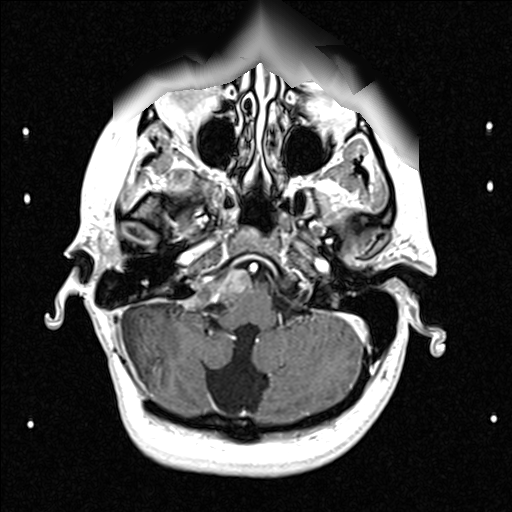
Axial MRI of the head at 1.5 T in a 42-year-old woman, acquired for Gamma Knife radiosurgery planning. The patient's right is on the left of the image.
Slice 34 of 120, T1-weighted with contrast (1.5 mm spacing, numbered from below).
FINDINGS:
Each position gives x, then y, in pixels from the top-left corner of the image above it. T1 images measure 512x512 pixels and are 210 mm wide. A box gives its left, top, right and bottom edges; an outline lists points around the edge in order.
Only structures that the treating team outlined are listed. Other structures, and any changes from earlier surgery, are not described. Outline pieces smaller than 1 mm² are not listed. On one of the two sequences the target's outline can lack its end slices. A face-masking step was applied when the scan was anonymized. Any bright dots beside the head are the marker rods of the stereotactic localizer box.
Vestibular schwannoma on the right, outline [248,272], [251,281], [250,287], [243,294], [239,302], [234,307], [229,308], [221,297], [216,298], [203,308], [194,311], [184,308], [184,303], [197,294], [196,290], [190,287], [194,280], [201,284], [224,278], [231,268]. Longest in-plane diameter 30 mm, perpendicular width 18 mm. It enhances unevenly, with darker areas inside.
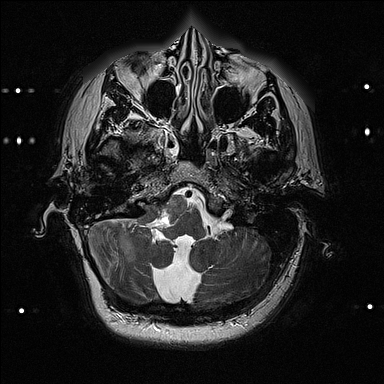
Thin-slice T2-weighted TSE image at about the same level (slice 17 of 40).
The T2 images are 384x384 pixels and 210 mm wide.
Schwannoma, outline [185,196], [187,208], [174,222], [171,223], [165,215], [145,225], [137,223], [138,218], [147,212], [142,208], [142,204], [155,205], [165,202], [173,193]. Longest in-plane diameter 30 mm, perpendicular width 18 mm. It is darker than the cerebrospinal fluid.
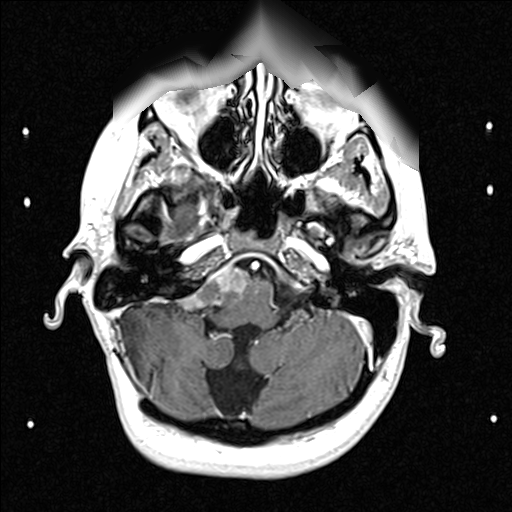
T1-weighted with contrast, one slice higher (35/120).
Schwannoma, outline [247,273], [248,286], [243,297], [226,305], [208,306], [191,311], [183,309], [179,302], [193,295], [214,276], [228,267], [243,268]. Longest in-plane diameter 31 mm, perpendicular width 14 mm. Enhancement is heterogeneous, with some poorly enhancing parts.
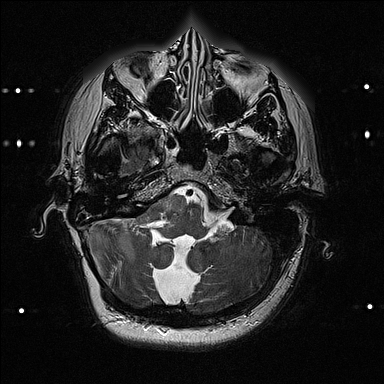
Thin-slice T2-weighted TSE image at about the same level (slice 18 of 40).
Schwannoma, outline [184,195], [186,206], [181,215], [169,220], [155,221], [142,225], [136,224], [134,221], [134,218], [144,213], [156,201], [171,193], [181,194]. Longest in-plane diameter 31 mm, perpendicular width 14 mm.
Impression:
These levels pass through the lower part of the tumor, which is 26 mm tall in all.